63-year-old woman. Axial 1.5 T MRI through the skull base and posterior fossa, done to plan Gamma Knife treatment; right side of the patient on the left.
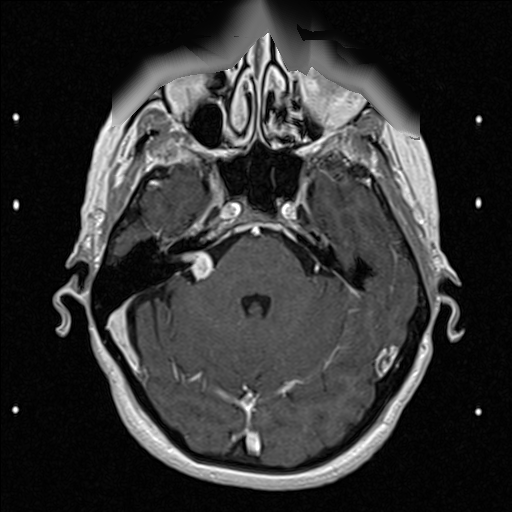
Slice 58 of 120, post-gadolinium T1-weighted (1.5 mm spacing, numbered from below).
FINDINGS:
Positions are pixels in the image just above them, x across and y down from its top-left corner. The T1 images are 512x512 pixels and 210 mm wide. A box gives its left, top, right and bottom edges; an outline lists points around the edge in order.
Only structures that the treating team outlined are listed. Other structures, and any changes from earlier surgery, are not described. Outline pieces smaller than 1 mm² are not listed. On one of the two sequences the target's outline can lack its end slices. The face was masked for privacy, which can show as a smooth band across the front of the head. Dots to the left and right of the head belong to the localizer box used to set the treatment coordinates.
Right vestibular schwannoma: outline [212, 273], [205, 279], [196, 278], [192, 270], [193, 261], [185, 261], [183, 259], [183, 256], [186, 254], [200, 251], [207, 253], [211, 257], [213, 262]. On this slice it is 14 mm along its longest axis and 11 mm across. It enhances strongly and fairly evenly.
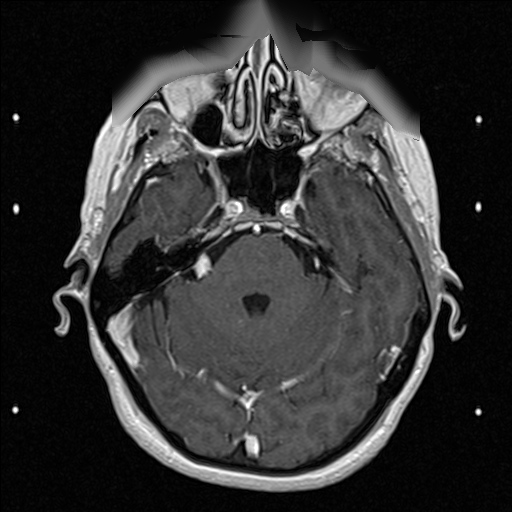
Post-gadolinium T1-weighted, one slice higher (59/120).
Schwannoma, outline [199, 276], [197, 275], [194, 265], [200, 256], [203, 253], [209, 258], [210, 266], [208, 271], [203, 276]. On this slice it is 9.5 mm along its longest axis and 6.4 mm across. The lesion enhances. The tumor's outline ends on this slice.
Impression:
These levels pass through the upper part of the tumor, which is 9 mm tall in all.